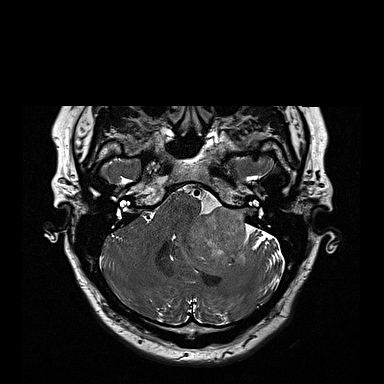
Routine MRI of the internal auditory meatuses and cerebellopontine angles, axial plane, 3 T, woman. The patient's left is on the viewer's right.
High-resolution T2-weighted (SPACE) image, slice 33/80 from the bottom; slice spacing 0.5 mm.
Findings:
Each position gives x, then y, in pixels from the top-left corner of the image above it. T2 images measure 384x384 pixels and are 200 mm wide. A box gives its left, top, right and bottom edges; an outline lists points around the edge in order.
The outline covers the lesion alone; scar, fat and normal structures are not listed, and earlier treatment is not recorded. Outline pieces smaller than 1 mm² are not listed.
On the patient's left side there is a vestibular schwannoma: box left=187, top=206, right=258, bottom=265. It measures 42 x 30 mm on this slice (longest diameter and the width at right angles to it). Its signal is lower than that of CSF on this sequence.
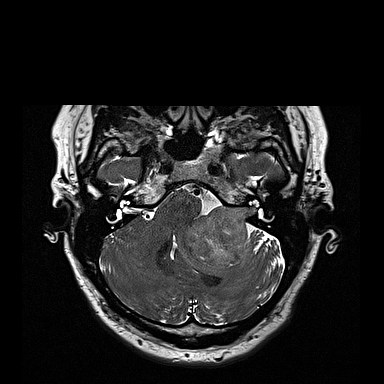
Slice 35 of 80.
Schwannoma, box left=185, top=206, right=257, bottom=268. It measures 41 x 31 mm on this slice (longest diameter and the width at right angles to it). It is darker than the cerebrospinal fluid.
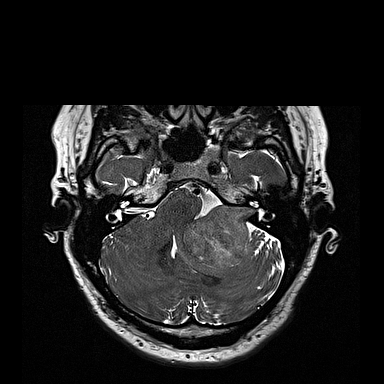
Slice 37 of 80.
Schwannoma, box left=186, top=206, right=257, bottom=266. It measures 42 x 32 mm on this slice (longest diameter and the width at right angles to it). It is darker than the cerebrospinal fluid.
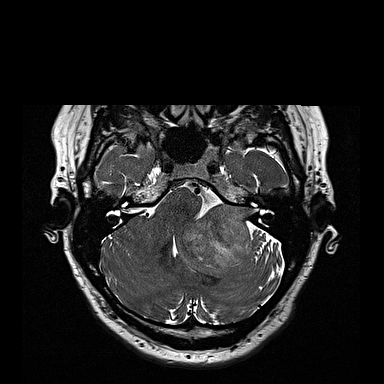
Slice 39 of 80.
Schwannoma, box left=183, top=203, right=253, bottom=268. It measures 41 x 32 mm on this slice (longest diameter and the width at right angles to it). It is darker than the cerebrospinal fluid.
Impression:
These levels pass through the middle part of the tumor, which is 35 mm tall in all.